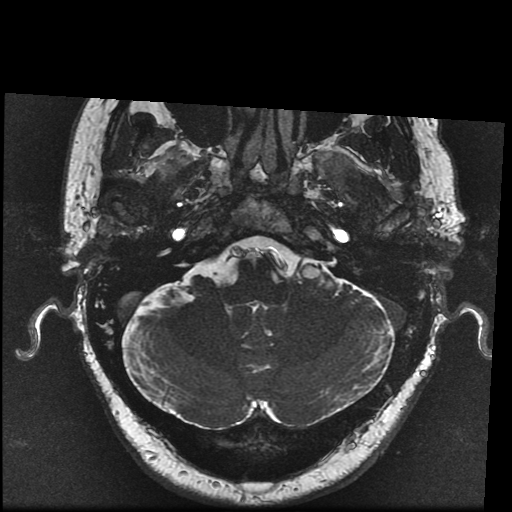
Axial MRI of the internal auditory canals at 1.5 T in a woman, from routine clinical care. The patient's right is on the left of the image.
Heavily T2-weighted 3D FIESTA image, slice 14/64 from the bottom; slice spacing 0.5 mm.
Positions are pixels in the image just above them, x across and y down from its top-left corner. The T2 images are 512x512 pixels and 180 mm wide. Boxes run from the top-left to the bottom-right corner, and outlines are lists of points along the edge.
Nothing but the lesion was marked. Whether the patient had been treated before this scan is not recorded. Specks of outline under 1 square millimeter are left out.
There is a left-sided vestibular schwannoma (acoustic neuroma), outline (303,266), (303,268), (301,269), (302,279), (309,287), (313,289), (313,291), (324,296), (333,296), (337,292), (337,283), (329,273), (325,273), (321,269), (321,267), (317,267), (312,263), (307,263), (305,266). On this slice it is 15 mm along its longest axis and 8.4 mm across. Compared with the bright fluid it appears gray.
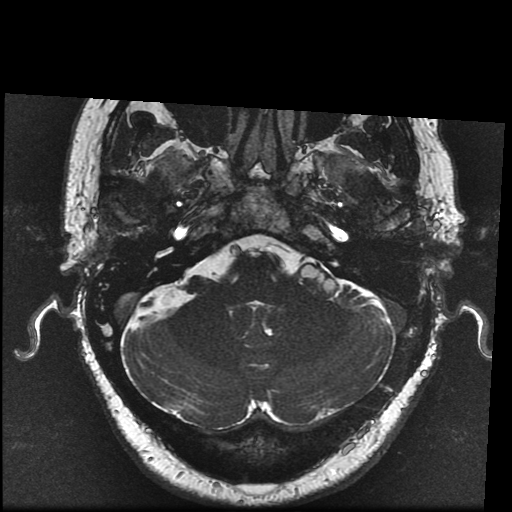
Slice 16 of 64, 1 mm higher.
Schwannoma, outline (303,264), (299,268), (298,277), (302,280), (303,289), (310,295), (314,296), (318,300), (328,300), (339,291), (340,285), (319,264), (313,264), (311,262). On this slice it is 16 mm along its longest axis and 11 mm across.
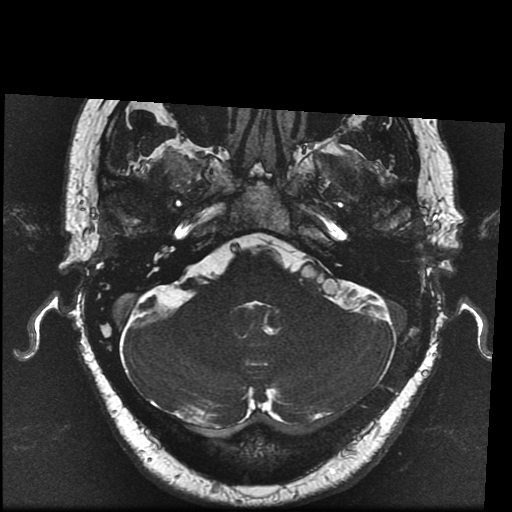
Slice 18 of 64, 1 mm higher.
Schwannoma, outline (299,269), (298,278), (302,280), (304,287), (309,293), (314,295), (324,295), (329,298), (336,297), (339,293), (340,283), (333,275), (328,273), (319,263), (306,262). On this slice it is 16 mm along its longest axis and 11 mm across.
These levels pass through the lower part of the tumor, which is 22 mm tall in all.